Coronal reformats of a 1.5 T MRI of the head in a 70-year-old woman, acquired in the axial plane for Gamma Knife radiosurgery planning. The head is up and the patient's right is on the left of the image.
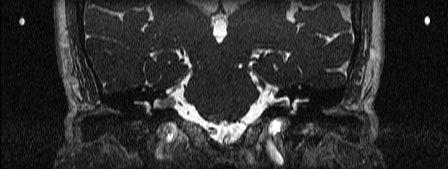
Thin-slice T2-weighted CISS, coronal plane.
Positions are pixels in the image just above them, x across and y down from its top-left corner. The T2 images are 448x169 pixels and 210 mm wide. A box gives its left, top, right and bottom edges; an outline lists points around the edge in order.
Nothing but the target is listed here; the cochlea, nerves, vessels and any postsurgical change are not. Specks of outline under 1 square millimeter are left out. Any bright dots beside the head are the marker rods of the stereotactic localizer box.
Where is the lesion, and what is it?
On the patient's right side there is a vestibular schwannoma: box left=158, top=96, right=176, bottom=108. It measures 8.4 mm from side to side and 5.6 mm from top to bottom in this plane. Its signal is lower than that of CSF on this sequence.
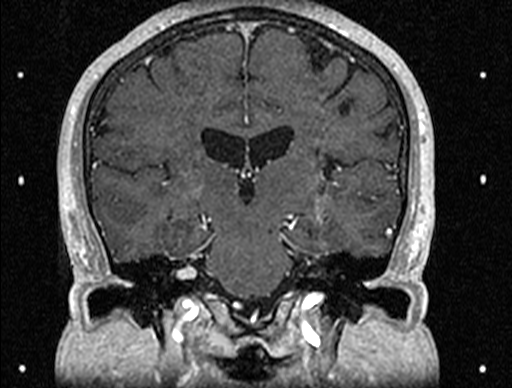
T1-weighted with contrast, same coronal plane.
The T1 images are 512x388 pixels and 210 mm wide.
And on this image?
Schwannoma, box left=176, top=266, right=197, bottom=280. It measures 8.6 mm from side to side and 5.7 mm from top to bottom in this plane. It enhances strongly and fairly evenly.
Overall extent on T1: 8.8 mm transverse, 7.8 mm anteroposterior, 6 mm craniocaudal. Volume 0.21 cm³.